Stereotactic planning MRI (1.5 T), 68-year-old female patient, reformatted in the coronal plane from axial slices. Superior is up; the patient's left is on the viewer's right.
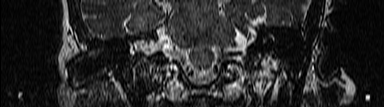
Coronal view, T2-weighted 3D turbo spin-echo.
FINDINGS:
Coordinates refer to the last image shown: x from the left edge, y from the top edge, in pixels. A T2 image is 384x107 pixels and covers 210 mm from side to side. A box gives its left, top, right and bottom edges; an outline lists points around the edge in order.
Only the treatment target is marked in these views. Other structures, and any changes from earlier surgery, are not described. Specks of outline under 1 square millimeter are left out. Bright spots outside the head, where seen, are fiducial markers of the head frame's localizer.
Right acoustic neuroma (vestibular schwannoma): box [135, 35, 171, 56]. It measures 20 mm from side to side and 11 mm from top to bottom in this plane.
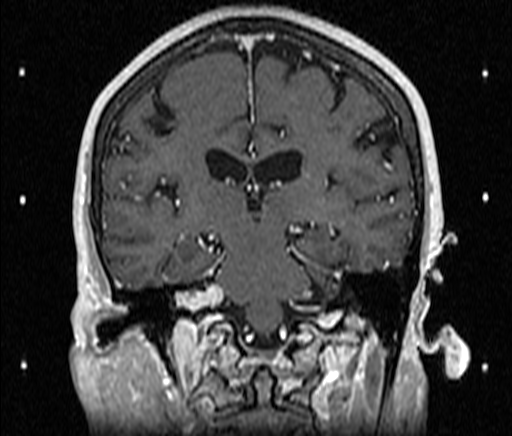
T1-weighted with contrast, same coronal plane.
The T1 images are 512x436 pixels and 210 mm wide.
Tumor: box [176, 284, 224, 312]. It measures 20 mm from side to side and 11 mm from top to bottom in this plane. It enhances and is brighter than brain.
Summary:
From the outlines on all axial T1 slices, the tumor spans 20 mm from side to side, 13 mm from front to back and 12 mm from bottom to top; its volume is 1.2 cm³.